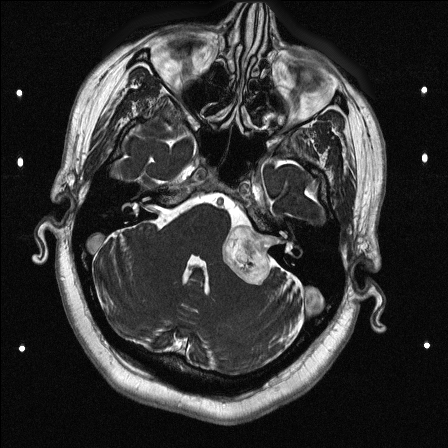
MRI through the posterior fossa, axial plane, 1.5 T. 56-year-old female patient; planning study for stereotactic radiosurgery. Anterior is up and the patient's left is on the viewer's right.
High-resolution T2-weighted (CISS), slice 40 of 80 (counted upward, 1.5 mm apart).
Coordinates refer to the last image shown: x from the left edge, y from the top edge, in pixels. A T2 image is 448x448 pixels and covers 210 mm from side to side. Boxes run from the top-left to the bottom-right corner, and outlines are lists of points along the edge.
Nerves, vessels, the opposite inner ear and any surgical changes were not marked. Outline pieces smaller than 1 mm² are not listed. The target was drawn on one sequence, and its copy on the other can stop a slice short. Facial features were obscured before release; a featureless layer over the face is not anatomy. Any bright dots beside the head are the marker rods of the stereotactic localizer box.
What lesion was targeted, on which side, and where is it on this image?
On the patient's left side there is a vestibular schwannoma: box [222, 226, 277, 285]. Longest in-plane diameter 29 mm, perpendicular width 27 mm.
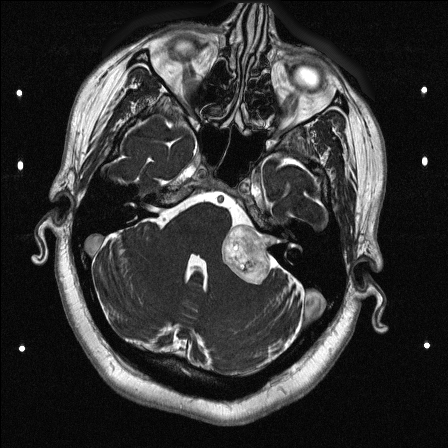
High-resolution T2-weighted (CISS), one slice higher (41/80).
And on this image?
The tumor on this image: box [222, 225, 278, 284]. Longest in-plane diameter 29 mm, perpendicular width 27 mm.
These levels pass through the middle part of a left vestibular schwannoma that spans 24 mm from bottom to top.